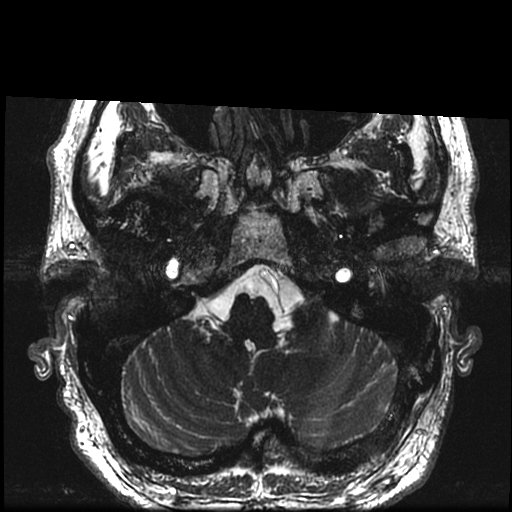
Routine clinical MRI of the inner ear region (axial, 3 T), man; right side of the patient on the left.
Heavily T2-weighted 3D FIESTA, slice 17 of 72 (counted upward, 0.5 mm apart).
Findings:
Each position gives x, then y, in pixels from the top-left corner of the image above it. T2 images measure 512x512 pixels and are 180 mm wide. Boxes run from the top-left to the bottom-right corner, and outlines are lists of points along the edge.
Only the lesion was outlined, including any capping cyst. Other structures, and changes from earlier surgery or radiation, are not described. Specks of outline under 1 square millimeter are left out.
There is a left-sided vestibular schwannoma, box (x1=287 y1=298 x2=333 y2=354). Longest in-plane diameter 20 mm, perpendicular width 17 mm. Compared with the bright fluid it appears gray.
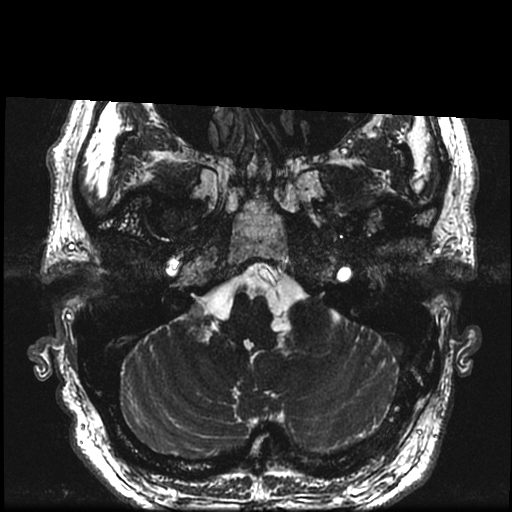
1 mm higher: slice 19/72.
The tumor on this image: box (x1=289 y1=295 x2=332 y2=356). Longest in-plane diameter 22 mm, perpendicular width 18 mm.
Summary:
These levels pass through the lower part of a left vestibular schwannoma that spans 28 mm from bottom to top.